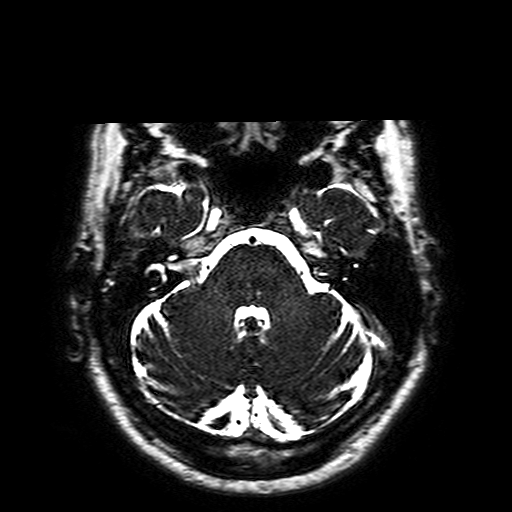
Routine clinical MRI of the inner ear region (axial, 1.5 T), male patient; right side of the patient on the left.
High-resolution T2-weighted (DRIVE), slice 45 of 72 (counted upward, 0.6 mm apart).
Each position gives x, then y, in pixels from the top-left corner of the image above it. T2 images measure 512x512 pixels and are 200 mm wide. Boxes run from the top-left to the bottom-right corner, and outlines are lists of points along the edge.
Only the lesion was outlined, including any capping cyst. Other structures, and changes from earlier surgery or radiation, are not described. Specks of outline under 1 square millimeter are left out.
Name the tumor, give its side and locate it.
Vestibular schwannoma on the right, box [185, 262, 202, 278]. It measures 8.1 x 5.2 mm on this slice (longest diameter and the width at right angles to it).
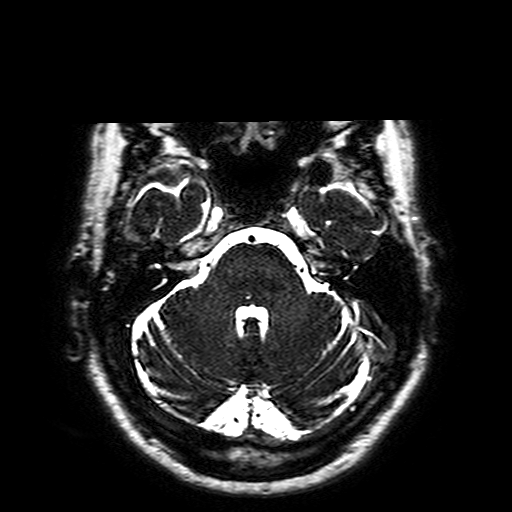
1.2 mm higher: slice 47/72.
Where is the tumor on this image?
Schwannoma, box [193, 266, 200, 275]. It measures 4.4 x 2.5 mm on this slice (longest diameter and the width at right angles to it). The tumor's outline ends on this slice.
These levels pass through the upper part of the tumor, which is 7.2 mm tall in all.